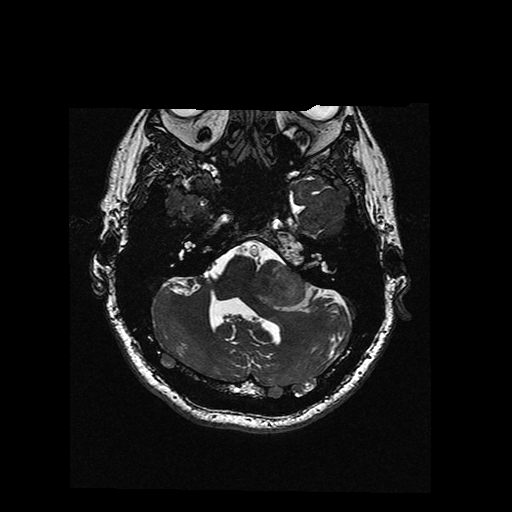
Routine clinical MRI of the inner ear region (axial, 1.5 T), male patient; right side of the patient on the left.
High-resolution T2-weighted (FIESTA) image, slice 55/144 from the bottom; slice spacing 0.4 mm.
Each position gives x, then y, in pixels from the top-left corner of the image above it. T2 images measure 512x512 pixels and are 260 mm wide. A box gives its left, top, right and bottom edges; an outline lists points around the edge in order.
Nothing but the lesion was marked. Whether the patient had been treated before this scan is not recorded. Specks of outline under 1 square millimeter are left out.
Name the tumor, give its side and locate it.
There is a left-sided vestibular schwannoma, outline (266,259), (254,274), (251,292), (259,302), (271,306), (292,307), (302,302), (305,296), (305,285), (300,275), (294,274), (289,267), (276,259). Longest in-plane diameter 28 mm, perpendicular width 23 mm. Compared with the bright fluid it appears gray.
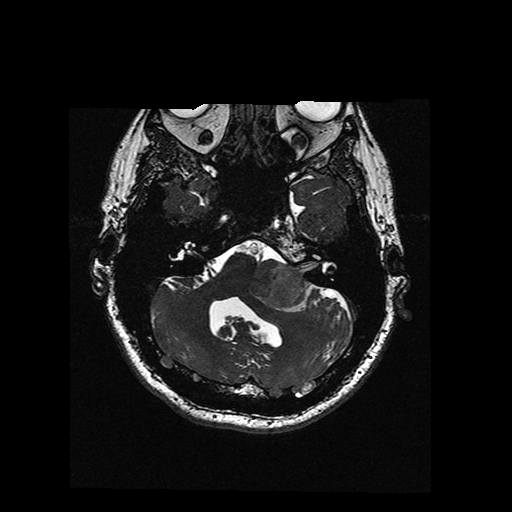
Slice 58 of 144.
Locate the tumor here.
The tumor on this image: outline (259,262), (249,288), (254,296), (275,308), (294,306), (305,299), (306,285), (299,267), (287,266), (272,258). Longest in-plane diameter 30 mm, perpendicular width 26 mm.
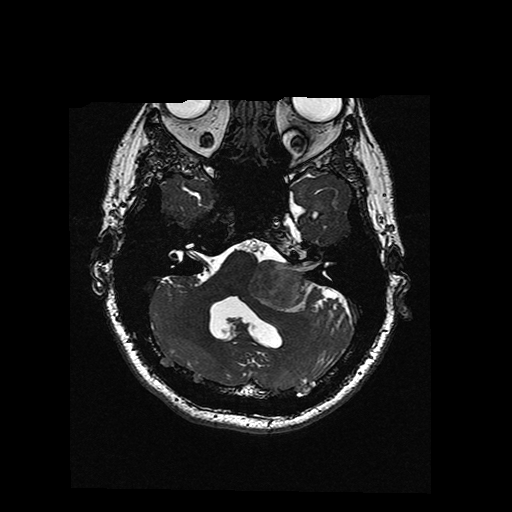
Slice 61 of 144.
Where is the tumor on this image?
The tumor on this image: outline (259,263), (249,281), (248,290), (251,296), (262,305), (276,310), (292,308), (303,302), (306,298), (306,282), (296,271), (296,268), (302,267), (302,263), (282,264), (272,260), (264,260). Longest in-plane diameter 31 mm, perpendicular width 28 mm. Compared with the bright fluid it appears gray.
These levels pass through the middle part of a left vestibular schwannoma that spans 32 mm from bottom to top.